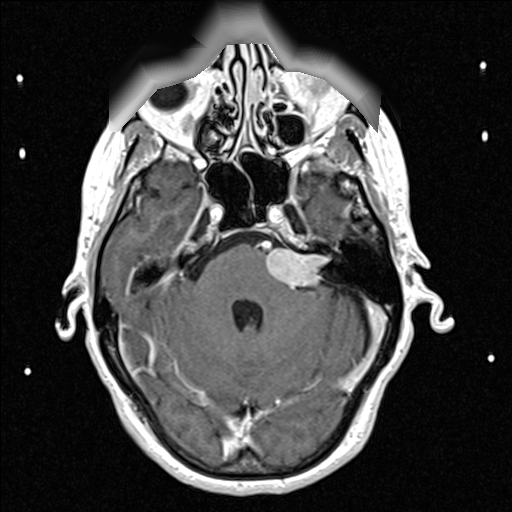
Stereotactic planning MRI (1.5 T), axial, 64-year-old woman. Standard radiological display.
T1-weighted with contrast image, slice 42/120 from the bottom; slice spacing 1.5 mm.
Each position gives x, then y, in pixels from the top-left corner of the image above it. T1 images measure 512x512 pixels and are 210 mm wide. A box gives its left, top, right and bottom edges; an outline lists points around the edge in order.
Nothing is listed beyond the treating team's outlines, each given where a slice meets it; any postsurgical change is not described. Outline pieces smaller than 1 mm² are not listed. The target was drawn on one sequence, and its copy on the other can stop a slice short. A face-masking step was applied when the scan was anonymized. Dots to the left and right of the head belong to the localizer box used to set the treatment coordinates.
There is a left-sided vestibular schwannoma, outline (330,260), (319,268), (317,273), (320,281), (316,287), (299,287), (278,280), (269,272), (266,265), (268,255), (276,248), (288,249), (297,255), (317,254), (328,257). On this slice it is 26 mm along its longest axis and 17 mm across. The lesion enhances fairly homogeneously.
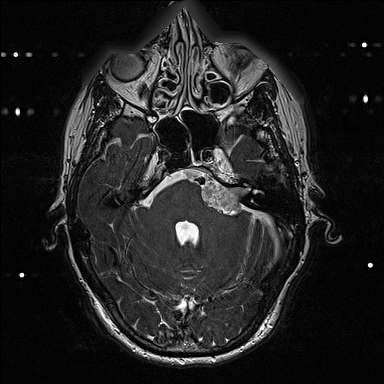
Nearly the same level, T2-weighted 3D turbo spin-echo, slice 18/40.
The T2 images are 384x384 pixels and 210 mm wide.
Tumor: outline (245,195), (239,201), (238,205), (239,207), (236,210), (224,211), (212,208), (205,203), (202,198), (202,190), (205,187), (205,185), (213,184), (218,187), (234,187). On this slice it is 24 mm along its longest axis and 14 mm across.
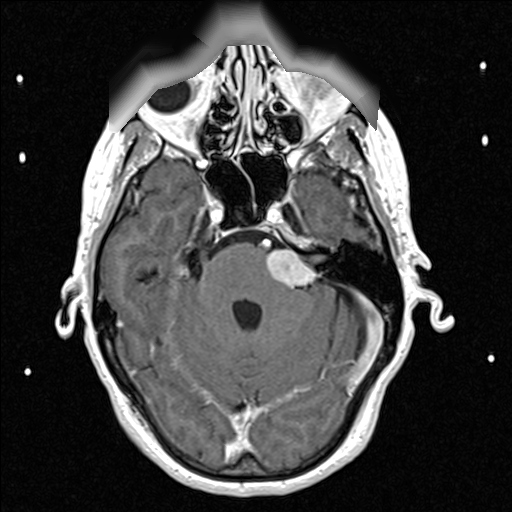
Next slice up, T1-weighted with contrast (43 of 120).
Tumor: outline (268,257), (273,252), (279,250), (291,250), (317,274), (312,283), (306,286), (287,286), (278,282), (271,275), (267,267). On this slice it is 22 mm along its longest axis and 15 mm across.
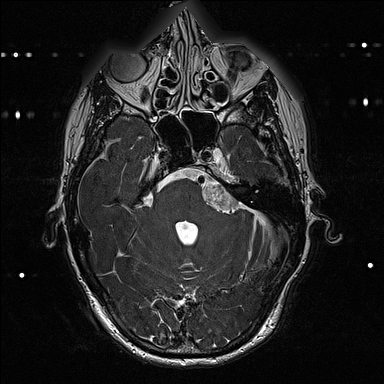
Nearly the same level, T2-weighted 3D turbo spin-echo, slice 19/40.
Tumor: outline (237,202), (233,208), (229,210), (216,210), (205,202), (202,191), (208,185), (214,183), (220,184), (237,200). On this slice it is 20 mm along its longest axis and 14 mm across.
Left vestibular schwannoma, 26 x 17 mm at its widest on T1, 21 mm craniocaudally; volume 3.0 cm³.